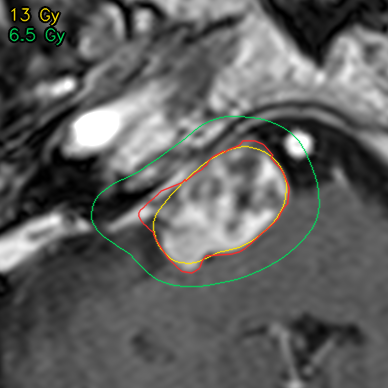
Radiosurgery plan review: outlines and dose lines on magnified axial MRI, field 53 mm wide, radiological orientation. 67-year-old male patient.
Lower level, post-gadolinium T1-weighted.
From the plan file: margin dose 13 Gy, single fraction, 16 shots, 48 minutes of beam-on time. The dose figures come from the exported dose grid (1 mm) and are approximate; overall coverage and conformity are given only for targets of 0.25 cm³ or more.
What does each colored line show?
Red: the target, a right vestibular schwannoma (acoustic neuroma). Yellow: the 13 Gy prescription isodose line. Green: the 6.5 Gy line, half the prescription. On this slice about 90% of the target is inside the prescription isodose.
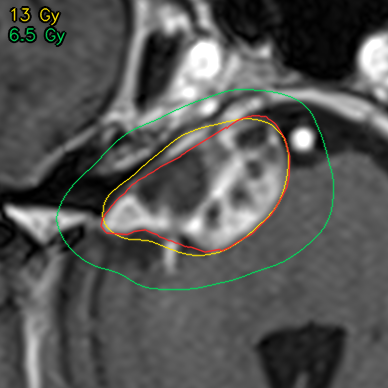
Level of the largest cross-section, post-gadolinium T1-weighted.
On this slice about 98% of the target is inside the prescription isodose.
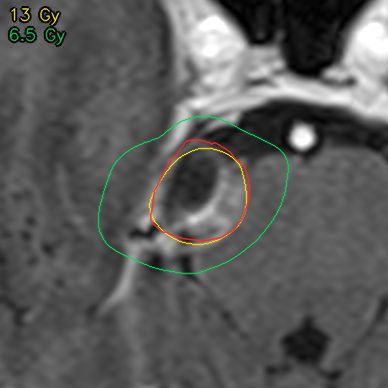
Post-gadolinium T1-weighted, upper part of the target.
On this slice about 92% of the target is inside the prescription isodose.
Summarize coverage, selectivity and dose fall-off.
The 13 Gy line is the 50% isodose (maximum about 26 Gy). It encloses 5.0 cm³ and covers about 95% of the 4.8 cm³ target, with selectivity near 0.91, a Paddick index near 0.86 and a gradient index near 2.6.